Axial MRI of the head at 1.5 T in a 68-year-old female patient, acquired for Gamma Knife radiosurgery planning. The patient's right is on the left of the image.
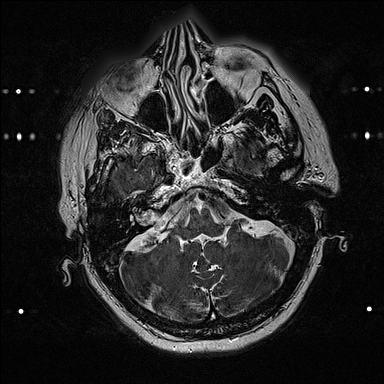
High-resolution T2-weighted, slice 22 of 40 (counted upward, 1.5 mm apart).
FINDINGS:
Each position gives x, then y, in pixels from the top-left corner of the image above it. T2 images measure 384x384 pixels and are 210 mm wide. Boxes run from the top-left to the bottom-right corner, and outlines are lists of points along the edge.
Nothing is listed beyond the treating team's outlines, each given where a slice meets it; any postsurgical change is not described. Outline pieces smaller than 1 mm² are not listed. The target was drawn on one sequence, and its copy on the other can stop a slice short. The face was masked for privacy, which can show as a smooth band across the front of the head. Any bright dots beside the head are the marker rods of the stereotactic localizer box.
Right acoustic neuroma (vestibular schwannoma): outline [168,221], [165,228], [163,230], [156,230], [154,227], [149,225], [146,226], [141,224], [138,221], [136,216], [137,213], [141,214], [151,209], [167,212], [168,213]. Longest in-plane diameter 18 mm, perpendicular width 11 mm.
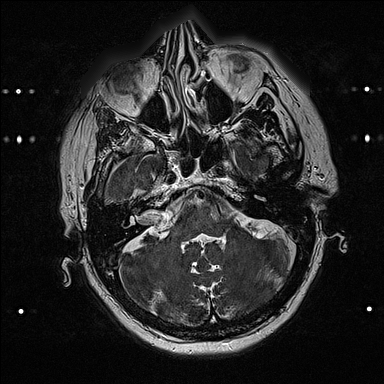
High-resolution T2-weighted, one slice higher (23/40).
The tumor on this image: outline [170,216], [170,221], [165,229], [157,231], [147,225], [140,223], [137,221], [136,217], [139,213], [150,208], [167,211]. Longest in-plane diameter 19 mm, perpendicular width 12 mm.
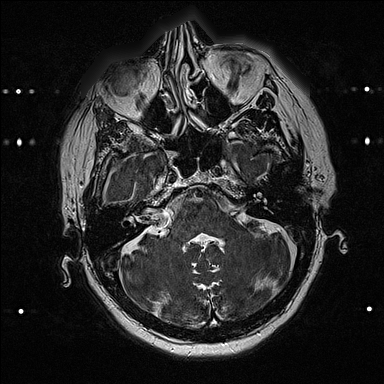
High-resolution T2-weighted, one slice higher (24/40).
The tumor on this image: outline [171,218], [167,226], [160,231], [150,225], [138,221], [136,217], [136,214], [148,207], [164,208], [167,209], [170,212]. Longest in-plane diameter 20 mm, perpendicular width 13 mm.
Impression:
These levels pass through the middle part of the tumor, which is 12 mm tall in all.